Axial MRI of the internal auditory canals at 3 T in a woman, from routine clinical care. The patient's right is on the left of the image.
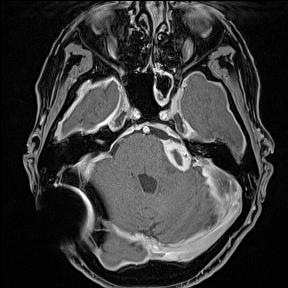
Contrast-enhanced T1-weighted, slice 26 of 44 (counted upward, 1 mm apart).
FINDINGS:
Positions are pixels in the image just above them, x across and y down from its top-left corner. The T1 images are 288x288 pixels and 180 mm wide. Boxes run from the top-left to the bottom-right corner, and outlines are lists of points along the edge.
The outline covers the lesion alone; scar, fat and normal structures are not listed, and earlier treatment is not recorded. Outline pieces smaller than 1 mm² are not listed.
On the patient's left side there is an acoustic neuroma (vestibular schwannoma): box {"x1": 161, "y1": 139, "x2": 192, "y2": 172}. It measures 26 x 15 mm on this slice (longest diameter and the width at right angles to it). The enhancement is patchy, and part of the lesion stays darker.
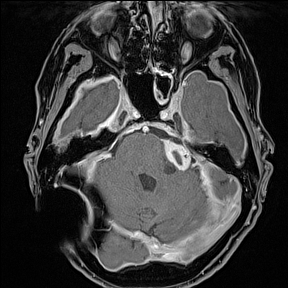
Slice 27 of 44.
Schwannoma, box {"x1": 162, "y1": 139, "x2": 191, "y2": 173}. It measures 24 x 20 mm on this slice (longest diameter and the width at right angles to it). The enhancement is patchy, and part of the lesion stays darker.
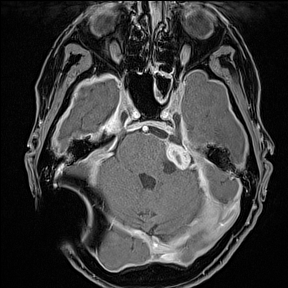
Slice 28 of 44.
Schwannoma, box {"x1": 162, "y1": 141, "x2": 191, "y2": 174}. It measures 22 x 20 mm on this slice (longest diameter and the width at right angles to it). It enhances unevenly, with darker areas inside.
IMPRESSION:
These levels pass through the upper part of the tumor, which is 24 mm tall in all.